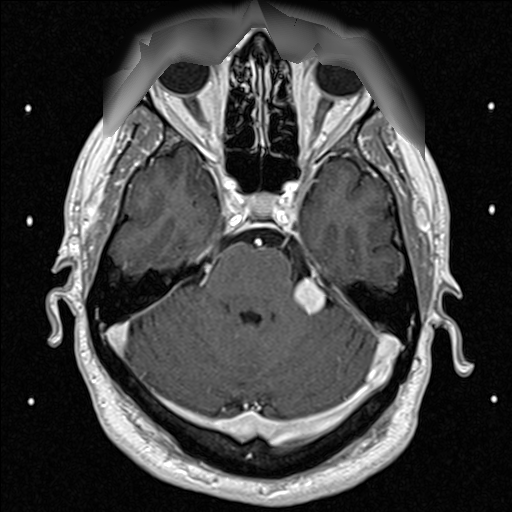
Stereotactic planning MRI (1.5 T), axial, 64-year-old man. Standard radiological display.
Post-gadolinium T1-weighted image, slice 39/120 from the bottom; slice spacing 1.5 mm.
Findings:
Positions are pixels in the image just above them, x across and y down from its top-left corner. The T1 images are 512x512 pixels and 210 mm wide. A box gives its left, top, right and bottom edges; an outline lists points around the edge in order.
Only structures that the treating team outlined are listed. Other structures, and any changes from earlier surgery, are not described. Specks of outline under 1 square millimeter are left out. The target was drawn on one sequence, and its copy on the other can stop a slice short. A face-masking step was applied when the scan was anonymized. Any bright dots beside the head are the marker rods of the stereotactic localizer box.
There is a left-sided vestibular schwannoma, box (x1=295 y1=279 x2=325 y2=314). It measures 14 x 12 mm on this slice (longest diameter and the width at right angles to it). The lesion enhances fairly homogeneously.
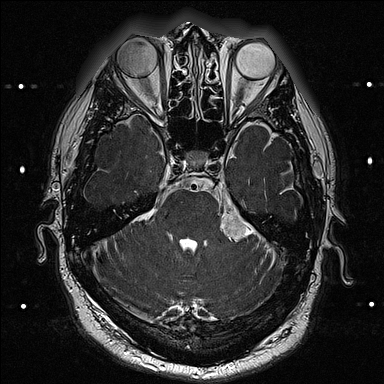
The matching high-resolution T2-weighted slice (24 of 40).
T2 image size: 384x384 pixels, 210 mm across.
Tumor: box (x1=221 y1=213 x2=245 y2=240). It measures 15 x 12 mm on this slice (longest diameter and the width at right angles to it).
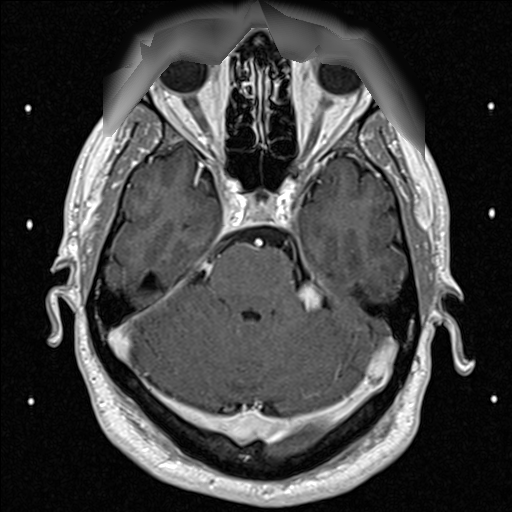
Slice 40 of 120, post-gadolinium T1-weighted.
Tumor: box (x1=299 y1=286 x2=321 y2=309). It measures 10 x 6.9 mm on this slice (longest diameter and the width at right angles to it). It is bright after contrast. This slice clips the upper edge of the tumor.
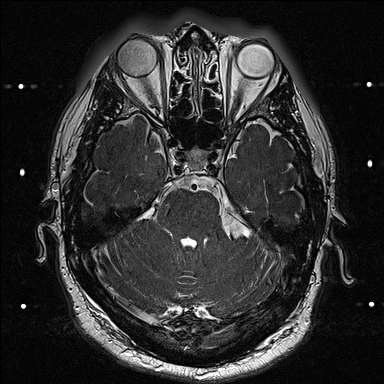
The matching high-resolution T2-weighted slice (25 of 40).
Tumor: box (x1=224 y1=218 x2=242 y2=237). It measures 11 x 8.2 mm on this slice (longest diameter and the width at right angles to it).
Summary:
These levels pass through the upper part of the tumor, which is 16 mm tall in all.